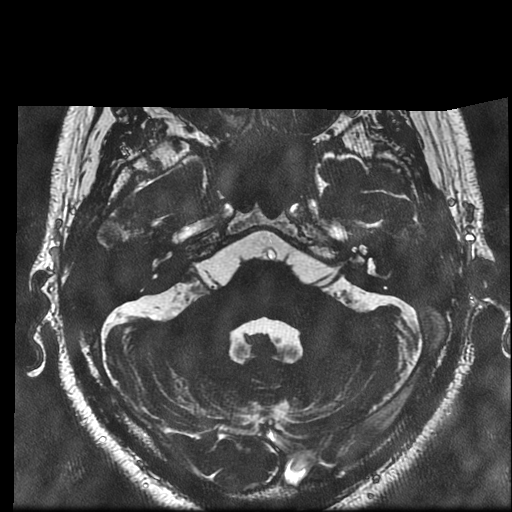
Routine MRI of the internal auditory meatuses and cerebellopontine angles, axial plane, 1.5 T, male patient. The patient's left is on the viewer's right. The plane is angled, so extents across slices are measured along the stack.
FIESTA, slice 21 of 56 (counted upward, 0.5 mm apart).
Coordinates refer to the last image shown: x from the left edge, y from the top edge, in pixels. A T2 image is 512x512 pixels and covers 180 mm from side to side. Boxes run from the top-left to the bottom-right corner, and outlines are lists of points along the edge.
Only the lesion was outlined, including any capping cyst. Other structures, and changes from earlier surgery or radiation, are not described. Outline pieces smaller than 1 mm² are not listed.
Right vestibular schwannoma: box {"x1": 178, "y1": 271, "x2": 193, "y2": 281}. On this slice it is 5.9 mm along its longest axis and 4.4 mm across. The tumor's outline begins on this slice and continues upward.
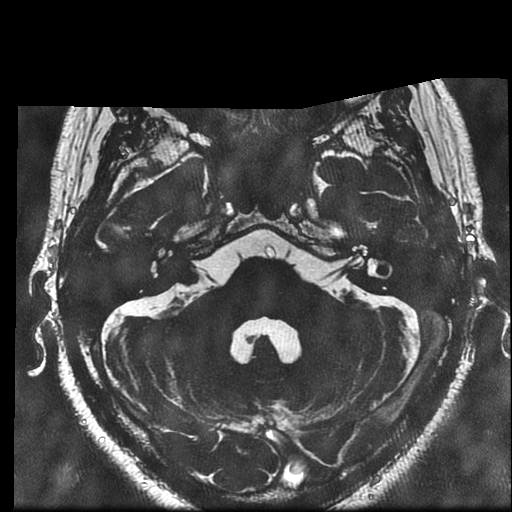
1 mm higher: slice 23/56.
Schwannoma, outline (166 261), (165 264), (166 264), (167 272), (170 275), (170 277), (172 277), (174 280), (177 280), (186 286), (192 286), (197 283), (198 275), (196 274), (196 270), (184 257), (182 257), (181 255), (174 254). On this slice it is 13 mm along its longest axis and 8.6 mm across. Its signal is lower than that of CSF on this sequence.
These levels pass through the lower part of the tumor, which is 8 mm tall in all.